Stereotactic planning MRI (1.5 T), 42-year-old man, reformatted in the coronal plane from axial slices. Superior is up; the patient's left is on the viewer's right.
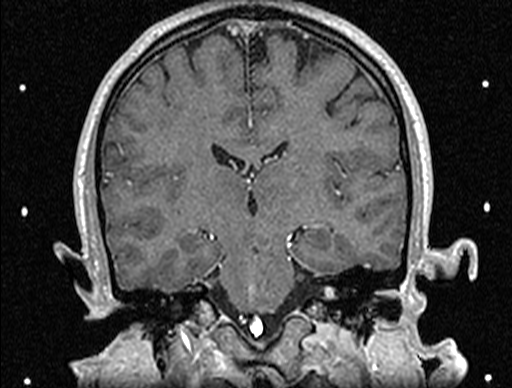
Coronal view, T1-weighted with contrast.
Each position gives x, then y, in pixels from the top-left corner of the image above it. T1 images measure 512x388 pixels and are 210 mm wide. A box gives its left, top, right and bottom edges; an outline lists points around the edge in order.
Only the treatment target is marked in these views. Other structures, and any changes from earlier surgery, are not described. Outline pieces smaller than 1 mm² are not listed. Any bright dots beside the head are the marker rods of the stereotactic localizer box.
On the patient's left side there is a vestibular schwannoma: box {"x1": 325, "y1": 287, "x2": 334, "y2": 299}. It measures 3.7 mm from side to side and 4.9 mm from top to bottom in this plane. It is bright after contrast.
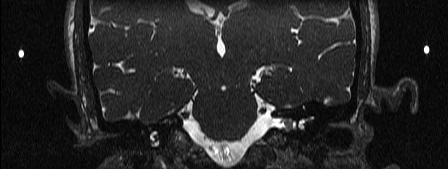
High-resolution T2-weighted (CISS), same coronal plane.
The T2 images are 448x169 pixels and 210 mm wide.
Schwannoma, box {"x1": 285, "y1": 120, "x2": 292, "y2": 130}. It measures 3.3 mm from side to side and 4.7 mm from top to bottom in this plane.
Overall extent on T1: 4.2 mm transverse, 4.3 mm anteroposterior, 5 mm craniocaudal. Volume 0.04 cm³.